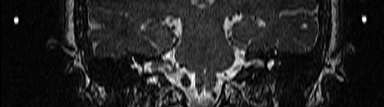
51-year-old man. Coronal views rebuilt from the axial 3D planning MRI (1.5 T), patient's right on the left.
Coronal view, T2-weighted 3D turbo spin-echo.
Findings:
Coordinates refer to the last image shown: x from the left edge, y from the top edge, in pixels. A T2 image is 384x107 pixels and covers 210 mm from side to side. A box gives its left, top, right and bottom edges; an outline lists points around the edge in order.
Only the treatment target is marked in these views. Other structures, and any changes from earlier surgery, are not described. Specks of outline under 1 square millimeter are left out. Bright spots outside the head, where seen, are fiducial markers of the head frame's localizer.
On the patient's right side there is an acoustic neuroma (vestibular schwannoma): box x1=151, y1=59, x2=177, y2=76. Transverse 14 mm, craniocaudal 9.3 mm in this plane. It is darker than the cerebrospinal fluid.
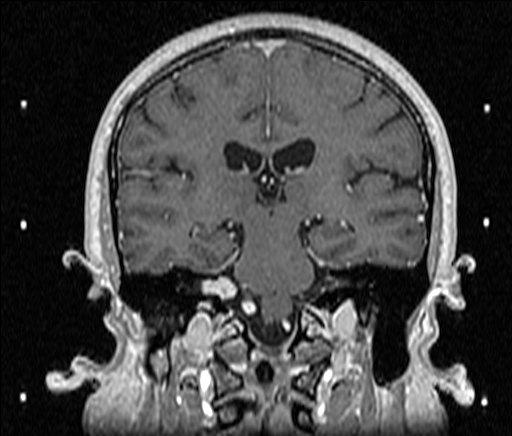
The same plane, post-gadolinium T1-weighted.
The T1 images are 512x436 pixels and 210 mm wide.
The tumor on this image: box x1=202, y1=277, x2=237, y2=299. Transverse 14 mm, craniocaudal 9 mm in this plane. It enhances strongly and fairly evenly.
Impression:
Overall extent on T1: 14 mm transverse, 11 mm anteroposterior, 9 mm craniocaudal. Volume 0.58 cm³.